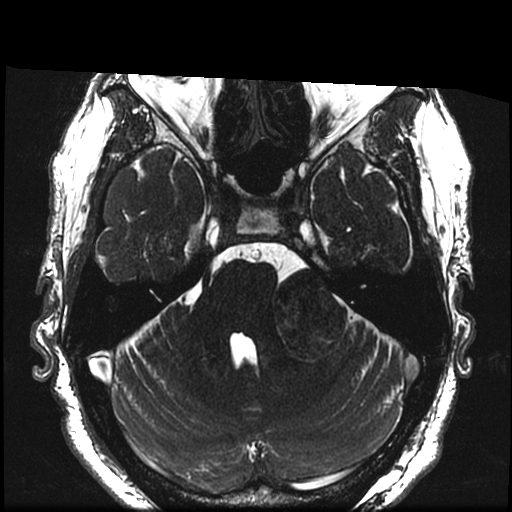
Routine MRI of the internal auditory meatuses and cerebellopontine angles, axial plane, 3 T, man. The patient's left is on the viewer's right.
Slice 48 of 72, high-resolution T2-weighted (FIESTA) (0.5 mm spacing, numbered from below).
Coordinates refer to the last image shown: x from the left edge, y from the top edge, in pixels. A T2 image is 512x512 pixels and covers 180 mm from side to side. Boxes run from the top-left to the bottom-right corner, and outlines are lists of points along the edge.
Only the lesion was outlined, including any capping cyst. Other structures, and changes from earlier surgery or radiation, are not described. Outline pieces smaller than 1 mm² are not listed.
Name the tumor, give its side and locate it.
Vestibular schwannoma (acoustic neuroma) on the left, outline [302, 270], [290, 275], [278, 286], [275, 325], [282, 348], [290, 358], [310, 364], [337, 349], [346, 328], [347, 311], [317, 272]. Longest in-plane diameter 33 mm, perpendicular width 26 mm. It is darker than the cerebrospinal fluid.
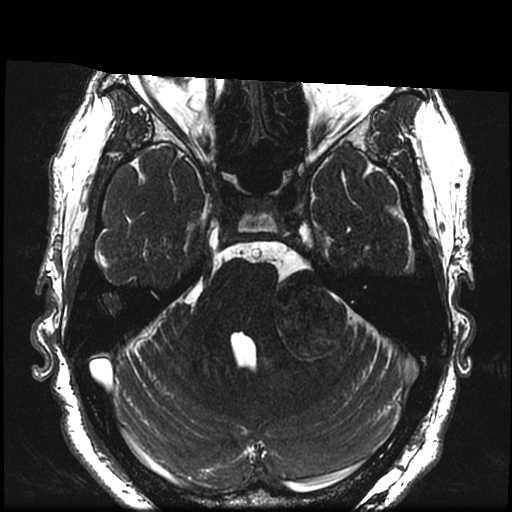
Slice 50 of 72.
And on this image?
Tumor: outline [298, 270], [275, 289], [275, 328], [288, 352], [304, 359], [319, 359], [337, 349], [345, 332], [347, 308], [330, 295], [314, 272]. Longest in-plane diameter 32 mm, perpendicular width 26 mm.
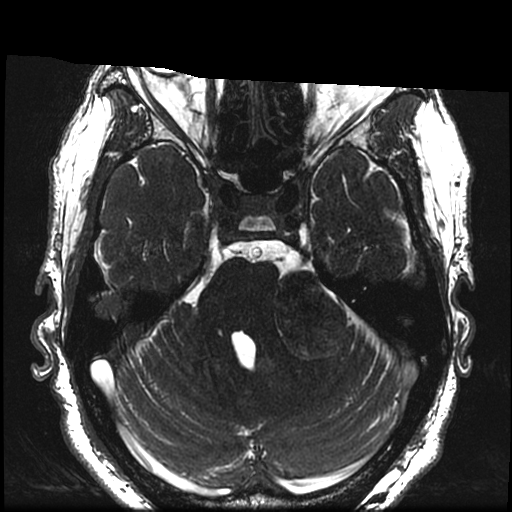
Slice 52 of 72.
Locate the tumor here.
Tumor: outline [288, 273], [278, 281], [275, 290], [274, 317], [280, 339], [295, 356], [303, 359], [335, 355], [349, 332], [345, 312], [329, 298], [322, 284], [310, 272]. Longest in-plane diameter 33 mm, perpendicular width 24 mm.
These levels pass through the upper part of a left vestibular schwannoma (acoustic neuroma) that spans 28 mm from bottom to top.